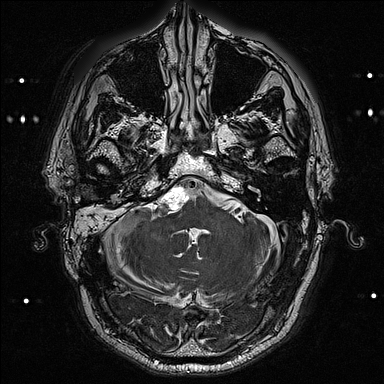
MRI through the posterior fossa, axial plane, 1.5 T. 67-year-old man; planning study for stereotactic radiosurgery. Anterior is up and the patient's left is on the viewer's right.
Slice 12 of 40, thin-slice T2-weighted TSE (1.5 mm spacing, numbered from below).
FINDINGS:
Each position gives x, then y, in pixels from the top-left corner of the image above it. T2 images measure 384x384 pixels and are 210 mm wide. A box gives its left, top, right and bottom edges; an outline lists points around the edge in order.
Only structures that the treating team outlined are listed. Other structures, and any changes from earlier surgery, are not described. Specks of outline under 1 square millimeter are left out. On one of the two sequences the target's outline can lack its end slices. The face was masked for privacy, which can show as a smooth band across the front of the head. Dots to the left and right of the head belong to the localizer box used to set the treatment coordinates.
On the patient's right side there is a vestibular schwannoma: outline (188, 195), (185, 205), (177, 211), (169, 212), (166, 216), (162, 216), (160, 213), (154, 203), (159, 197), (165, 193), (171, 188), (180, 186), (184, 187). Longest in-plane diameter 20 mm, perpendicular width 14 mm.
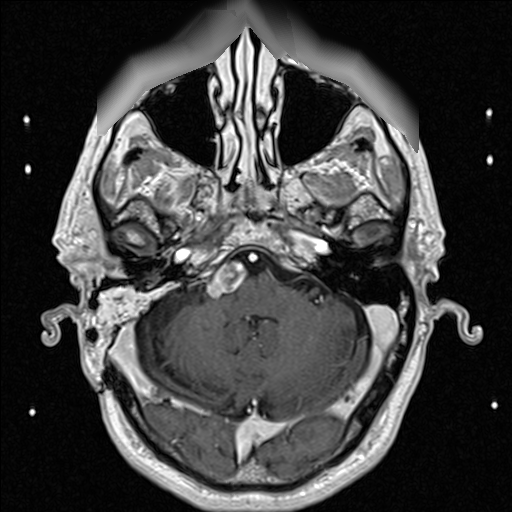
The matching post-gadolinium T1-weighted slice (33 of 120).
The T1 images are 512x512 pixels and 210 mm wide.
The tumor on this image: outline (207, 292), (205, 285), (207, 278), (224, 264), (232, 261), (242, 264), (247, 272), (243, 284), (235, 291), (222, 294), (218, 299), (213, 298). Longest in-plane diameter 19 mm, perpendicular width 13 mm. The enhancement is patchy, and part of the lesion stays darker.
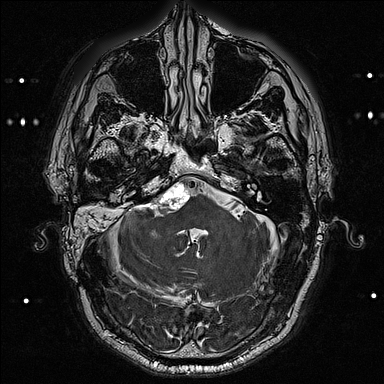
Next slice up, thin-slice T2-weighted TSE (13 of 40).
The tumor on this image: outline (190, 196), (189, 201), (183, 207), (177, 211), (173, 211), (169, 214), (159, 212), (154, 203), (151, 203), (154, 196), (162, 193), (172, 186), (178, 183), (185, 185). Longest in-plane diameter 22 mm, perpendicular width 16 mm.
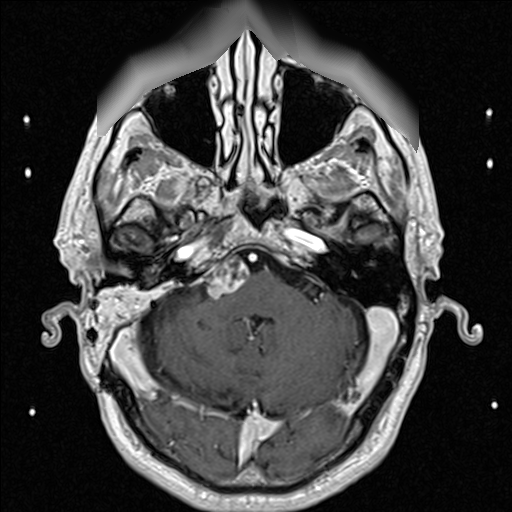
The matching post-gadolinium T1-weighted slice (34 of 120).
The tumor on this image: outline (199, 281), (207, 273), (215, 270), (224, 262), (234, 256), (241, 258), (250, 272), (249, 277), (246, 283), (236, 291), (230, 294), (222, 295), (217, 300), (209, 295). Longest in-plane diameter 21 mm, perpendicular width 16 mm. It enhances unevenly, with darker areas inside.
Impression:
These levels pass through the lower part of a right vestibular schwannoma that spans 24 mm from bottom to top.